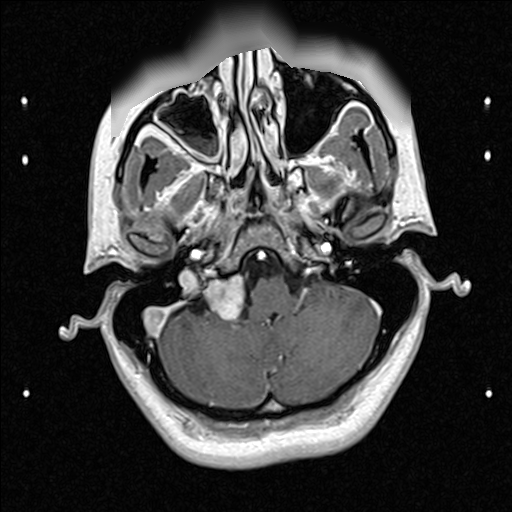
Axial MRI of the head at 1.5 T in a 34-year-old woman, acquired for Gamma Knife radiosurgery planning. The patient's right is on the left of the image.
Contrast-enhanced T1-weighted 3D gradient-echo, slice 37 of 120 (counted upward, 1.5 mm apart).
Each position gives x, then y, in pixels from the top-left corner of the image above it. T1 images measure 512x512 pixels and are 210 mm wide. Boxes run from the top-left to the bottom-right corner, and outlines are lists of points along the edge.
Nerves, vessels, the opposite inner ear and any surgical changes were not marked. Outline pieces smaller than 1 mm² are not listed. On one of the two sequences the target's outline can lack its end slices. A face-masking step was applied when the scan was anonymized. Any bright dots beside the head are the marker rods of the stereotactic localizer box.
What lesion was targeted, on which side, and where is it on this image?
Right acoustic neuroma (vestibular schwannoma): box [203, 275, 244, 320]. On this slice it is 19 mm along its longest axis and 17 mm across. It is bright after contrast.
This level passes through the lower part of the tumor, which is 28 mm tall in all.